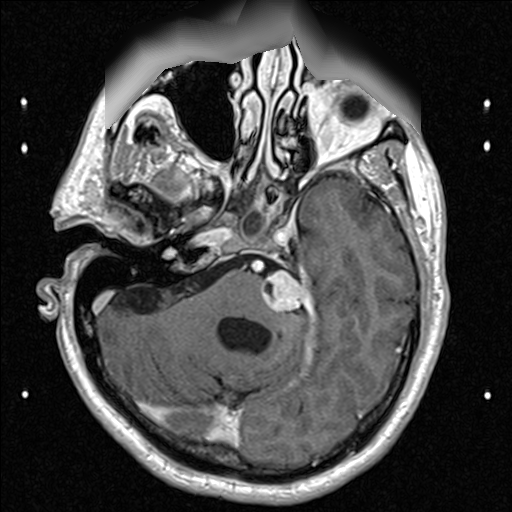
71-year-old man. Axial 1.5 T MRI through the skull base and posterior fossa, done to plan Gamma Knife treatment; right side of the patient on the left.
Contrast-enhanced T1-weighted, slice 35 of 120 (counted upward, 1.5 mm apart).
FINDINGS:
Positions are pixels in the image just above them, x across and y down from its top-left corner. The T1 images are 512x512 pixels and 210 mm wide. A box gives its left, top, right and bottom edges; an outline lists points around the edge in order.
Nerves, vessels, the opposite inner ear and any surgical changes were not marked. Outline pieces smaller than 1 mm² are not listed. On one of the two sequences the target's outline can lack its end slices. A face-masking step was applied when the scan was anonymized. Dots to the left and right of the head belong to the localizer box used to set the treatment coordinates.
There is a left-sided vestibular schwannoma, outline (308,292), (306,306), (299,307), (283,313), (274,311), (264,303), (261,298), (265,279), (273,272), (282,269), (290,273), (295,281). Longest in-plane diameter 20 mm, perpendicular width 17 mm. It enhances and is brighter than brain.
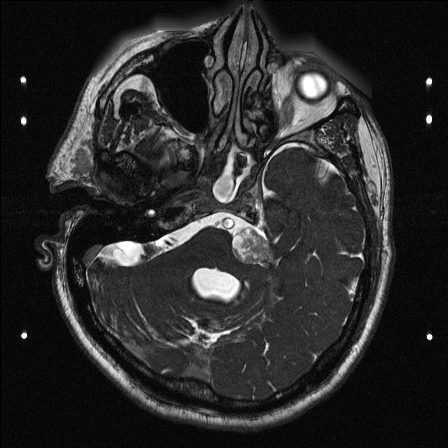
Heavily T2-weighted 3D CISS image at about the same level (slice 28 of 80).
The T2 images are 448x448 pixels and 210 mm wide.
The tumor on this image: outline (270,259), (264,259), (252,264), (242,263), (233,255), (231,251), (234,235), (248,227), (255,230), (261,237), (270,244), (271,251). Longest in-plane diameter 20 mm, perpendicular width 16 mm.
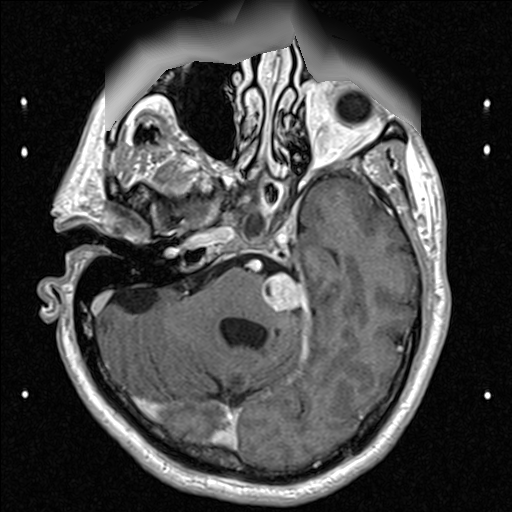
Next slice up, contrast-enhanced T1-weighted (36 of 120).
The tumor on this image: outline (300,306), (282,313), (272,310), (261,299), (261,290), (265,280), (279,273), (291,277), (301,290), (303,295). Longest in-plane diameter 18 mm, perpendicular width 16 mm.
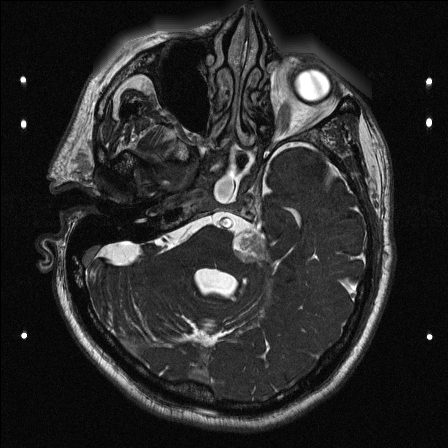
Heavily T2-weighted 3D CISS image at about the same level (slice 29 of 80).
The tumor on this image: outline (264,259), (249,264), (240,261), (232,253), (231,247), (234,236), (247,230), (257,233), (265,244), (266,249). Longest in-plane diameter 17 mm, perpendicular width 15 mm.
Summary:
These levels pass through the upper part of the tumor, which is 27 mm tall in all.